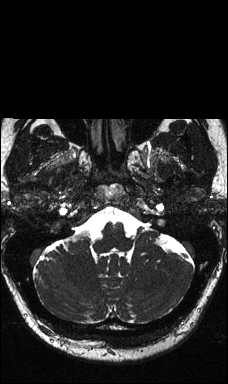
Routine clinical MRI of the inner ear region (axial, 1.5 T), woman; right side of the patient on the left.
CISS image, slice 9/48 from the bottom; slice spacing 0.6 mm.
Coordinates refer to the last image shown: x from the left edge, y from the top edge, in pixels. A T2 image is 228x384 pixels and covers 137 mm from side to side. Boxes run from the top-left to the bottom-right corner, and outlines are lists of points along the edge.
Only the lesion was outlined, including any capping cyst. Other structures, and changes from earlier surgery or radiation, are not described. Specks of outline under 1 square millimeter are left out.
There is a right-sided vestibular schwannoma, outline (89,231), (86,228), (84,228), (75,237), (77,239), (87,239), (89,237). It measures 9 x 6.7 mm on this slice (longest diameter and the width at right angles to it). It is darker than the cerebrospinal fluid. This is the lowest slice with a tumor outline.
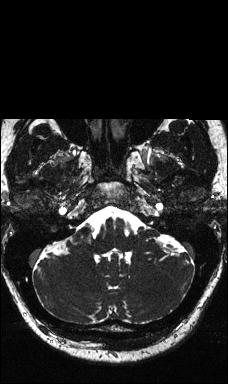
Slice 11 of 48, 1.2 mm higher.
Schwannoma, outline (91,228), (90,227), (84,227), (81,230), (77,231), (77,233), (74,235), (74,240), (77,242), (86,241), (92,233). It measures 12 x 7.9 mm on this slice (longest diameter and the width at right angles to it). Compared with the bright fluid it appears gray.
These levels pass through the lower part of a right vestibular schwannoma that spans 17 mm from bottom to top.